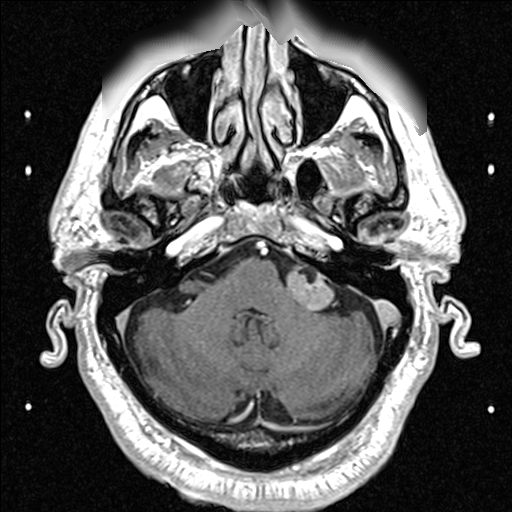
Axial MRI of the head at 1.5 T in a 69-year-old male patient, acquired for Gamma Knife radiosurgery planning. The patient's right is on the left of the image.
Post-gadolinium T1-weighted image, slice 30/120 from the bottom; slice spacing 1.5 mm.
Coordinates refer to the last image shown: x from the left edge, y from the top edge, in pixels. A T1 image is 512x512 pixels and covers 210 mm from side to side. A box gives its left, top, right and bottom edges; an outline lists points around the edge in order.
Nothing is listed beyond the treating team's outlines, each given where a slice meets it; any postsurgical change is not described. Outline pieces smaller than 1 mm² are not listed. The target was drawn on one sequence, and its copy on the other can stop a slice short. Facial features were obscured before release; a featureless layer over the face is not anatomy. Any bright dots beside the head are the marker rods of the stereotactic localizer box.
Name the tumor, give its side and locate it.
Left vestibular schwannoma: box (x1=287 y1=271 x2=334 y2=311). Longest in-plane diameter 20 mm, perpendicular width 14 mm. The lesion enhances fairly homogeneously.
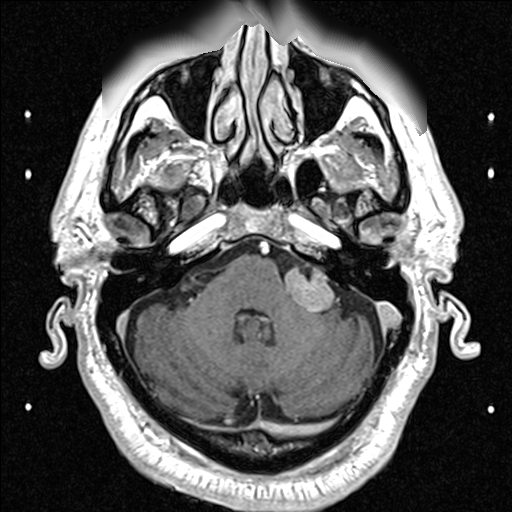
Post-gadolinium T1-weighted, one slice higher (31/120).
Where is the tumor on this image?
Schwannoma, box (x1=285 y1=268 x2=334 y2=313). Longest in-plane diameter 22 mm, perpendicular width 15 mm.
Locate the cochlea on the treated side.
Left cochlea: box (x1=337 y1=252 x2=350 y2=265).
These levels pass through the lower part of a left vestibular schwannoma that spans 18 mm from bottom to top.
The shortest distance from the tumor to the cochlea, over all slices, is 2.3 mm.